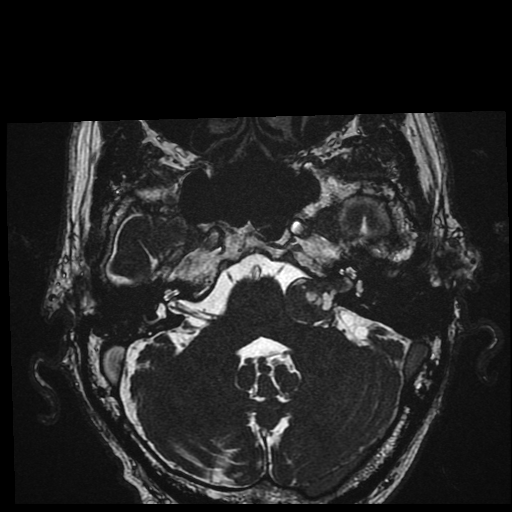
Axial MRI of the internal auditory canals at 1.5 T in a man, from routine clinical care. The patient's right is on the left of the image.
Heavily T2-weighted 3D FIESTA image, slice 29/64 from the bottom; slice spacing 0.5 mm.
FINDINGS:
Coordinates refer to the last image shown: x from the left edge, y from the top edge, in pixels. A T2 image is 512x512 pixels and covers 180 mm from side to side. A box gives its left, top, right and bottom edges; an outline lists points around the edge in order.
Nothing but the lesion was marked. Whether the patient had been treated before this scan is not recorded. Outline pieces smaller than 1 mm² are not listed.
There is a left-sided acoustic neuroma (vestibular schwannoma), box {"left": 284, "top": 277, "right": 345, "bottom": 324}. It measures 23 x 18 mm on this slice (longest diameter and the width at right angles to it). It is darker than the cerebrospinal fluid.
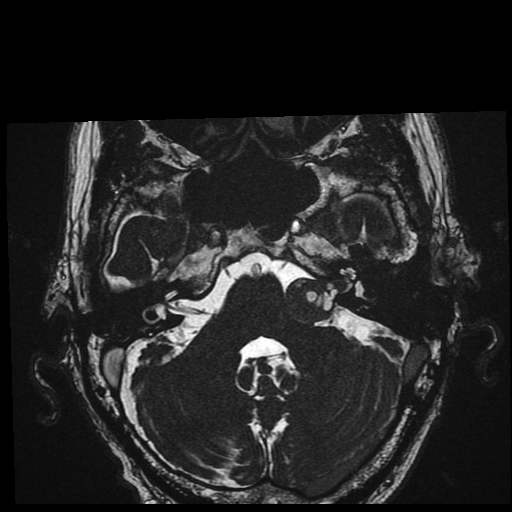
Slice 31 of 64, 1 mm higher.
Tumor: box {"left": 286, "top": 278, "right": 346, "bottom": 324}. It measures 24 x 18 mm on this slice (longest diameter and the width at right angles to it).
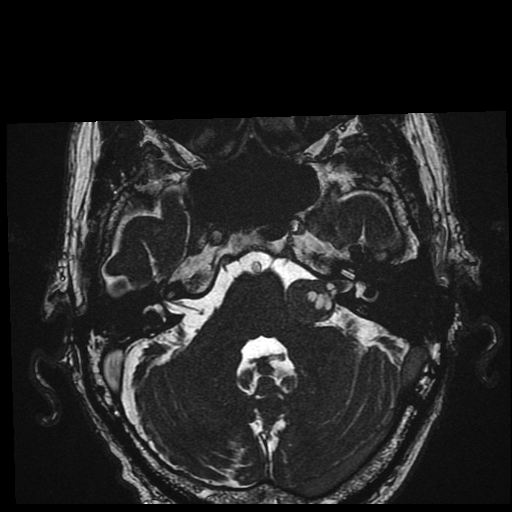
Slice 33 of 64, 1 mm higher.
Tumor: box {"left": 285, "top": 278, "right": 345, "bottom": 325}. It measures 23 x 18 mm on this slice (longest diameter and the width at right angles to it). Compared with the bright fluid it appears gray.
IMPRESSION:
These levels pass through the middle part of the tumor, which is 17 mm tall in all.